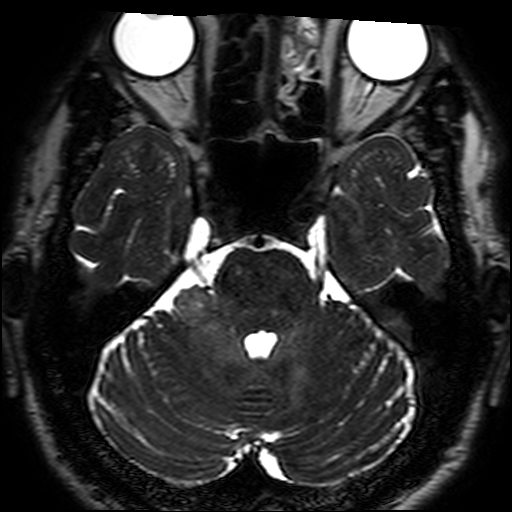
Routine clinical MRI of the inner ear region (axial, 3 T), male patient; right side of the patient on the left.
High-resolution T2-weighted (DRIVE) image, slice 52/75 from the bottom; slice spacing 0.5 mm.
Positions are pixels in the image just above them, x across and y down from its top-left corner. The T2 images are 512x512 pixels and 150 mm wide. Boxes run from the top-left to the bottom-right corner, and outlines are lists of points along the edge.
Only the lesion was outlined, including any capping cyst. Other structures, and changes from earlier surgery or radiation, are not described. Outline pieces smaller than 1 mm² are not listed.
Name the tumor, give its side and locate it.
There is a right-sided acoustic neuroma (vestibular schwannoma), box {"left": 175, "top": 287, "right": 212, "bottom": 324}. It measures 12 x 11 mm on this slice (longest diameter and the width at right angles to it). Compared with the bright fluid it appears gray.
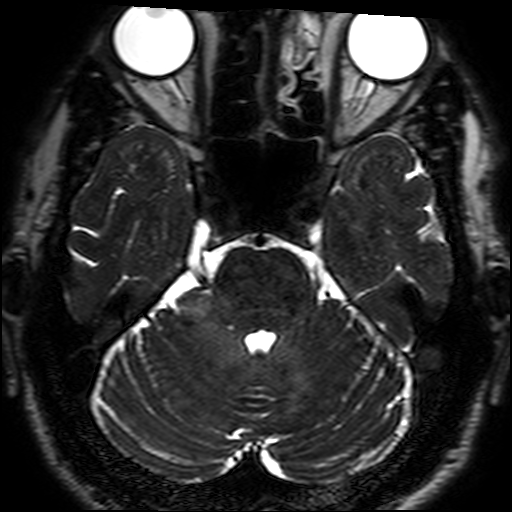
Slice 54 of 75.
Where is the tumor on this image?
The tumor on this image: box {"left": 181, "top": 295, "right": 210, "bottom": 320}. It measures 9.8 x 9 mm on this slice (longest diameter and the width at right angles to it).
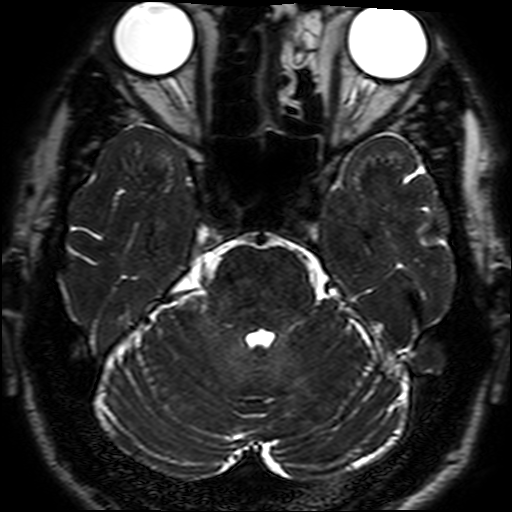
Slice 56 of 75.
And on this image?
The tumor on this image: box {"left": 183, "top": 298, "right": 200, "bottom": 312}. It measures 6 x 4.7 mm on this slice (longest diameter and the width at right angles to it). The tumor's outline ends on this slice.
These levels pass through the upper part of the tumor, which is 16 mm tall in all.